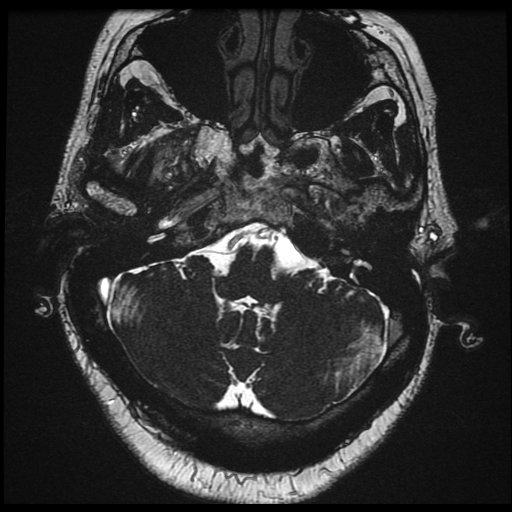
Routine clinical MRI of the inner ear region (axial, 1.5 T), woman; right side of the patient on the left.
Heavily T2-weighted 3D FIESTA image, slice 33/64 from the bottom; slice spacing 0.5 mm.
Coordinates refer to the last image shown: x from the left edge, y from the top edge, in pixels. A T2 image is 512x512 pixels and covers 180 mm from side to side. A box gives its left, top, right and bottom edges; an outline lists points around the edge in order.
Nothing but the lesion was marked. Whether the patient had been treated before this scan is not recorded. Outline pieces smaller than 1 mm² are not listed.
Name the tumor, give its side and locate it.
There is a left-sided acoustic neuroma (vestibular schwannoma), box left=321, top=256, right=346, bottom=268. On this slice it is 9.4 mm along its longest axis and 5.3 mm across. Compared with the bright fluid it appears gray.
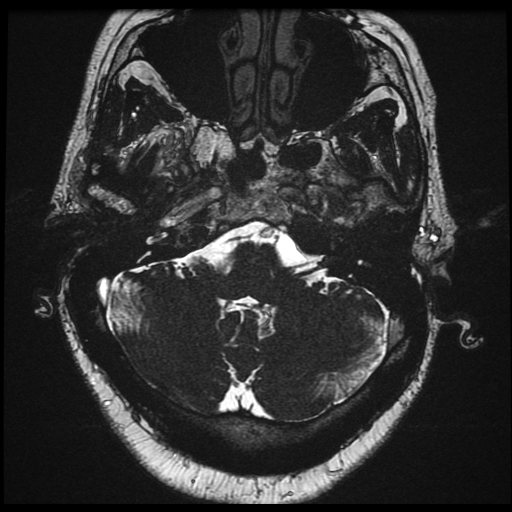
Slice 35 of 64, 1 mm higher.
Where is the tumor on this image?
Tumor: box left=318, top=256, right=342, bottom=267. On this slice it is 9.1 mm along its longest axis and 4.3 mm across.
These levels pass through the upper part of a left acoustic neuroma (vestibular schwannoma) that spans 4.5 mm from bottom to top.